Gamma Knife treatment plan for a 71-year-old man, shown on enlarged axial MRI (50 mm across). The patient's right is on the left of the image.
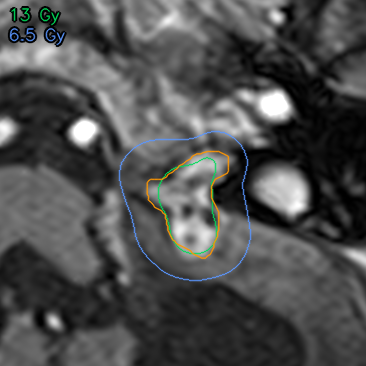
Contrast-enhanced T1-weighted, lower part of the target.
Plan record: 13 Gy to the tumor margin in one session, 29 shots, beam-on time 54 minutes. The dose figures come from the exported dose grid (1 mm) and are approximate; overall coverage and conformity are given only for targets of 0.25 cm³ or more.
A left vestibular schwannoma (acoustic neuroma) is outlined in orange. The prescription dose of 13 Gy is drawn in green and the 6.5 Gy isodose in blue. The prescription line covers about 81% of the target on this slice.
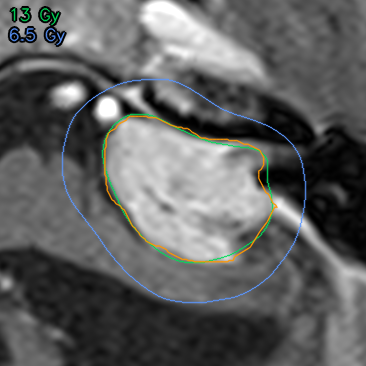
Contrast-enhanced T1-weighted, largest cross-section of the target.
On this slice about 98% of the target is inside the prescription isodose.
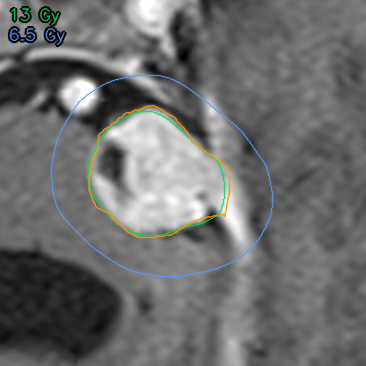
Contrast-enhanced T1-weighted, upper part of the target.
On this slice about 94% of the target is inside the prescription isodose.
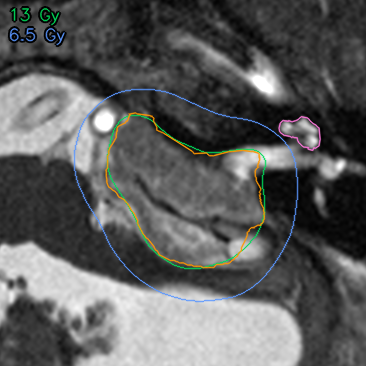
Heavily T2-weighted 3D CISS, level of the cochlea.
The pink line outlines the left cochlea. The prescription line encloses essentially the whole target on this slice. On this slice the 6.5 Gy line does not reach the cochlea.
The target volume is 5.7 cm³ and the prescription isodose volume is 5.7 cm³. Coverage is about 94% and selectivity about 0.94, for a Paddick conformity index of about 0.88. The gradient index is about 2.8. The maximum dose is about 24 Gy, so the prescription falls on the 53% isodose.
Over all its slices, the cochlea receives a mean dose of about 4.3 Gy and a maximum of about 6 Gy.